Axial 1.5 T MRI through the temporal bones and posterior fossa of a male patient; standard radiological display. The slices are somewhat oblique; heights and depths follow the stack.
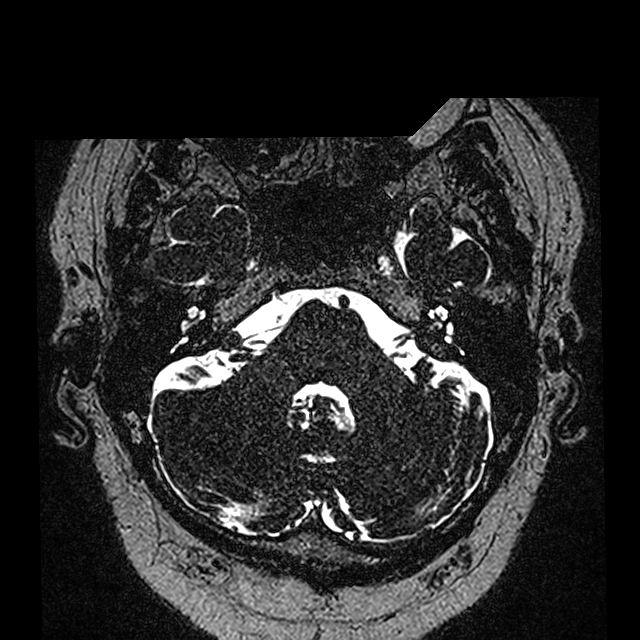
Heavily T2-weighted, slice 35 of 72 (counted upward, 0.6 mm apart).
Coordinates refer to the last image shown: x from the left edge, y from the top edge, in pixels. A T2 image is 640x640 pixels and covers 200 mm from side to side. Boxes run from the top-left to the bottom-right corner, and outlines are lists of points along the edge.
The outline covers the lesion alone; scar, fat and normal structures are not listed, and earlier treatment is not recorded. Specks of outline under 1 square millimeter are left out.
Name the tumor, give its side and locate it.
On the patient's right side there is a vestibular schwannoma: box left=212, top=332, right=241, bottom=352. On this slice it is 9.9 mm along its longest axis and 7.7 mm across. It is darker than the cerebrospinal fluid.
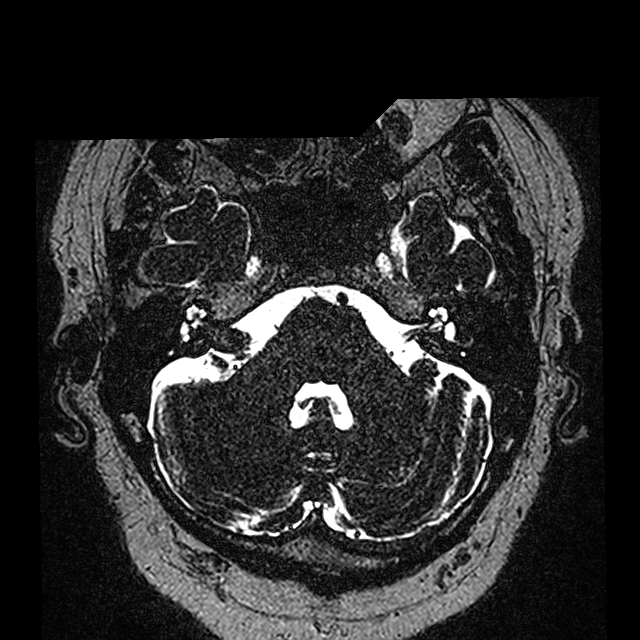
1.2 mm higher: slice 37/72.
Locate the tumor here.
The tumor on this image: box left=197, top=326, right=250, bottom=354. On this slice it is 17 mm along its longest axis and 8.1 mm across.
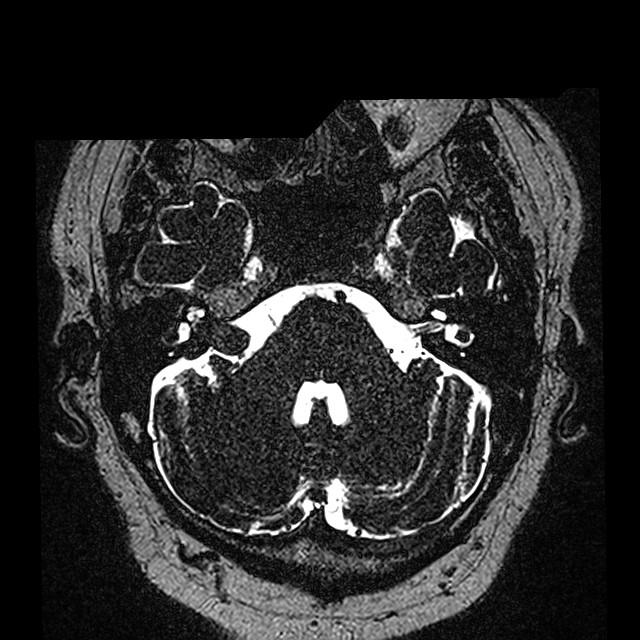
1.2 mm higher: slice 39/72.
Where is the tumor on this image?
The tumor on this image: box left=197, top=319, right=250, bottom=355. On this slice it is 18 mm along its longest axis and 9.9 mm across.
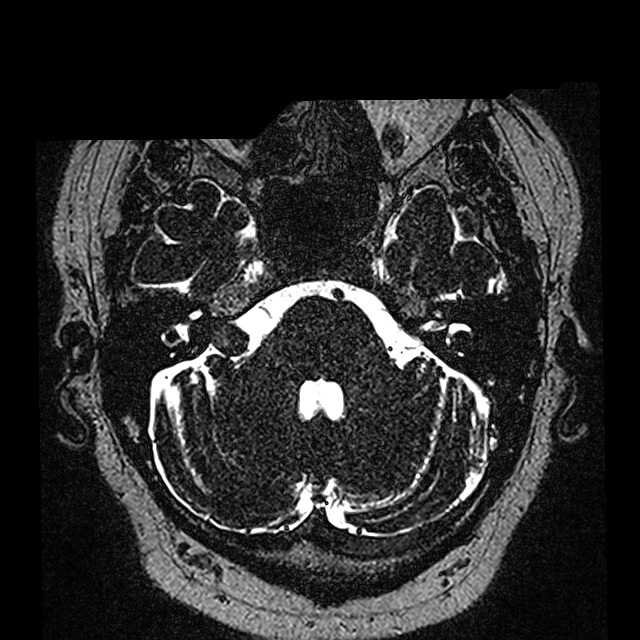
1.2 mm higher: slice 41/72.
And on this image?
The tumor on this image: box left=194, top=317, right=250, bottom=355. On this slice it is 19 mm along its longest axis and 9.9 mm across. Its signal is lower than that of CSF on this sequence.
Largest axial size 19 x 9.9 mm, craniocaudal extent 9.6 mm, volume 0.75 cm³ (from the T2 outlines on all slices).